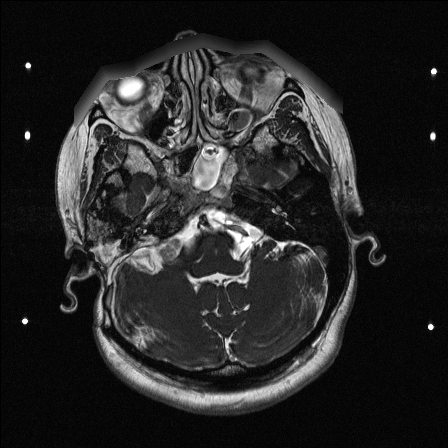
46-year-old woman. Axial 1.5 T MRI through the skull base and posterior fossa, done to plan Gamma Knife treatment; right side of the patient on the left.
Slice 29 of 80, thin-slice T2-weighted CISS (1.5 mm spacing, numbered from below).
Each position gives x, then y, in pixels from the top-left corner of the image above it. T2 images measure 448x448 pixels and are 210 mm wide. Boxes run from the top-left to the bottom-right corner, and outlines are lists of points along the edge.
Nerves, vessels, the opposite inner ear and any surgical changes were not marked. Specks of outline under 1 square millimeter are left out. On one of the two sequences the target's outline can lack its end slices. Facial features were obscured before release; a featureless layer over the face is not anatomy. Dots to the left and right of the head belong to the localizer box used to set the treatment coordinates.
There is a right-sided vestibular schwannoma, outline [181, 241], [181, 248], [173, 259], [169, 262], [165, 261], [160, 257], [159, 251], [167, 246], [172, 240], [176, 239]. Longest in-plane diameter 12 mm, perpendicular width 7.5 mm. Compared with the bright fluid it appears gray.
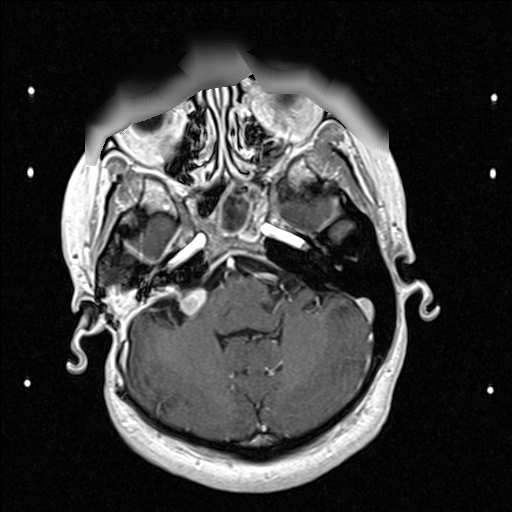
The matching post-gadolinium T1-weighted slice (37 of 120).
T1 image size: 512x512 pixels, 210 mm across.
Schwannoma, outline [207, 292], [206, 299], [199, 310], [195, 315], [188, 316], [181, 310], [180, 303], [188, 298], [193, 290], [198, 288], [204, 289]. Longest in-plane diameter 13 mm, perpendicular width 8.7 mm. It enhances strongly and fairly evenly.
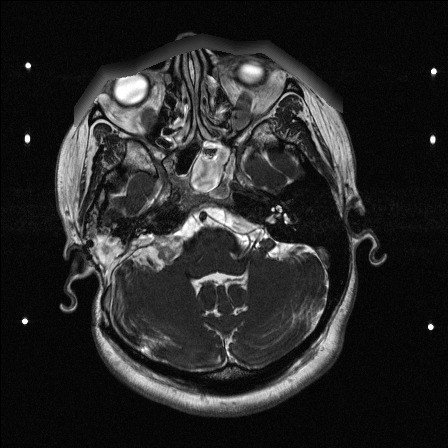
Next slice up, thin-slice T2-weighted CISS (30 of 80).
Schwannoma, outline [183, 240], [182, 251], [180, 254], [172, 262], [169, 263], [165, 262], [158, 256], [159, 250], [157, 248], [158, 247], [158, 243], [161, 242], [164, 239], [178, 237]. Longest in-plane diameter 14 mm, perpendicular width 11 mm.
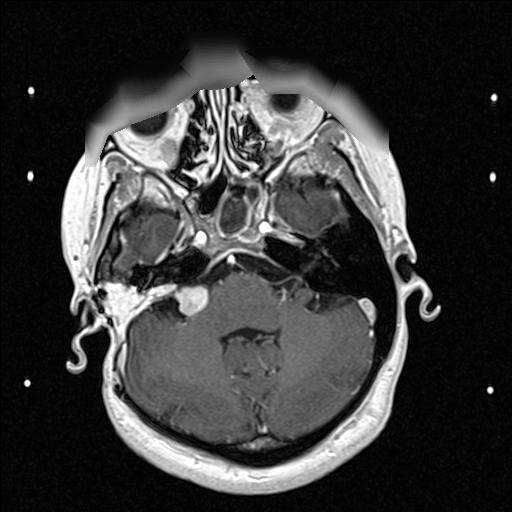
The matching post-gadolinium T1-weighted slice (38 of 120).
Schwannoma, outline [180, 311], [180, 303], [174, 296], [176, 291], [181, 290], [184, 287], [197, 286], [204, 287], [208, 291], [207, 305], [203, 310], [192, 317], [187, 316]. Longest in-plane diameter 14 mm, perpendicular width 13 mm. The lesion enhances fairly homogeneously.
These levels pass through the lower part of the tumor, which is 18 mm tall in all.